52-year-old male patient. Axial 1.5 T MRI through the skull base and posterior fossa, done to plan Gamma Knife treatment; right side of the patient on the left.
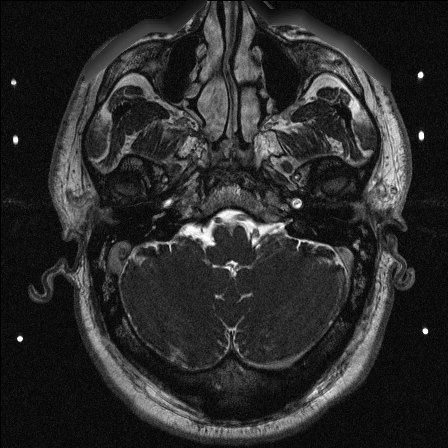
Heavily T2-weighted 3D CISS image, slice 25/80 from the bottom; slice spacing 1.5 mm.
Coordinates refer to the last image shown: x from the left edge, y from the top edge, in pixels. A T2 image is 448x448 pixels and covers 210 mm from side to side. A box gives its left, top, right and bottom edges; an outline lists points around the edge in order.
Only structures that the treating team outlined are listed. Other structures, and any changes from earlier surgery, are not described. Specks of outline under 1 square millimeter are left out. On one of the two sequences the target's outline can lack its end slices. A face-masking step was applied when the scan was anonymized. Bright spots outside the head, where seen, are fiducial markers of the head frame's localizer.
The right cochlea: box left=154, top=213, right=163, bottom=218.
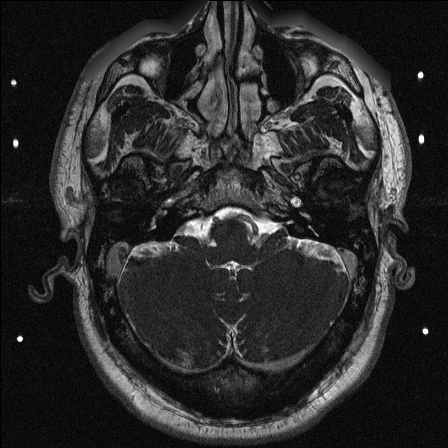
Next slice up, heavily T2-weighted 3D CISS (26 of 80).
The right cochlea: box left=159, top=210, right=167, bottom=215.
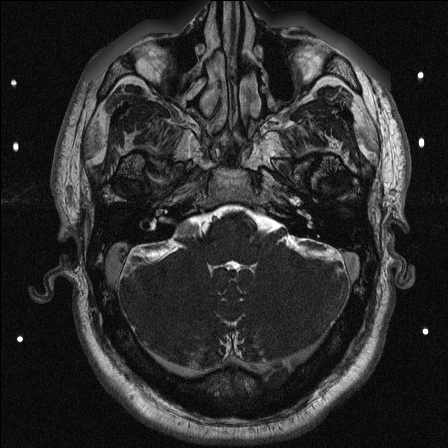
Next slice up, heavily T2-weighted 3D CISS (27 of 80).
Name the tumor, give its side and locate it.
On the patient's right side there is a vestibular schwannoma: box left=167, top=219, right=181, bottom=228. It measures 7.3 x 4.4 mm on this slice (longest diameter and the width at right angles to it).
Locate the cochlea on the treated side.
The right cochlea: 2 parts, box left=156, top=209, right=163, bottom=216; box left=164, top=210, right=168, bottom=214.
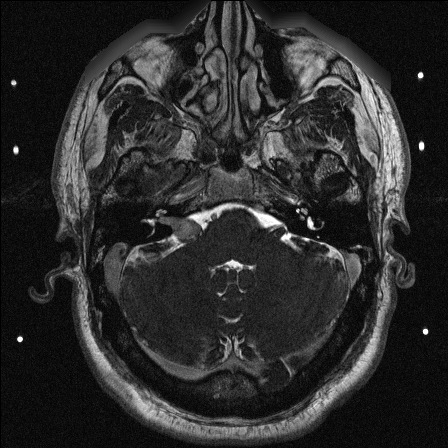
Next slice up, heavily T2-weighted 3D CISS (28 of 80).
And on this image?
Tumor: box left=161, top=217, right=200, bottom=240. It measures 19 x 10 mm on this slice (longest diameter and the width at right angles to it). It is darker than the cerebrospinal fluid.
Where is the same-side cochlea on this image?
The right cochlea: box left=156, top=209, right=167, bottom=217.
These levels pass through the lower part of a right vestibular schwannoma that spans 9 mm from bottom to top.
At their closest over all slices, the outlines of the tumor and the cochlea are 2 mm apart.